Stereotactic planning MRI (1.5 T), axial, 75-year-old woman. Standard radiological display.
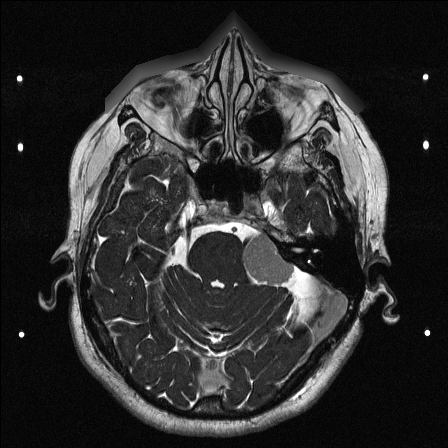
CISS, slice 35 of 80 (counted upward, 1.5 mm apart).
Findings:
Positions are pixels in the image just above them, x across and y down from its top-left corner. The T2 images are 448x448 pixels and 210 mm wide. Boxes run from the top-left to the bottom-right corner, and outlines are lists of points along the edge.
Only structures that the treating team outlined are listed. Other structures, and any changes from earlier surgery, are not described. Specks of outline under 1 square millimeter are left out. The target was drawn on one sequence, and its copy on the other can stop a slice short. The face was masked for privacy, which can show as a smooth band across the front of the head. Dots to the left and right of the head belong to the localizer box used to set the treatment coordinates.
Acoustic neuroma (vestibular schwannoma) on the left, box {"x1": 243, "y1": 233, "x2": 298, "y2": 286}. Longest in-plane diameter 29 mm, perpendicular width 20 mm. Compared with the bright fluid it appears gray.
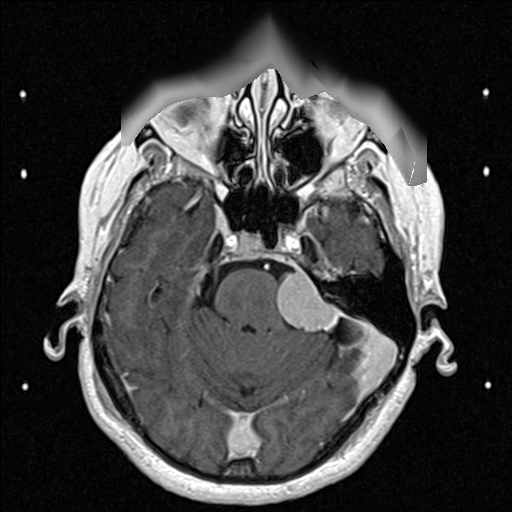
Nearly the same level, T1-weighted with contrast, slice 44/120.
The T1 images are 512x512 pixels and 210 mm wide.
Schwannoma, box {"x1": 277, "y1": 270, "x2": 340, "y2": 331}. Longest in-plane diameter 28 mm, perpendicular width 19 mm. It enhances strongly and fairly evenly.
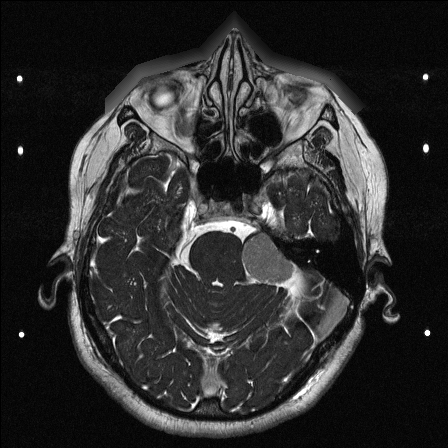
Slice 36 of 80, CISS.
Schwannoma, box {"x1": 242, "y1": 233, "x2": 295, "y2": 285}. Longest in-plane diameter 28 mm, perpendicular width 20 mm.
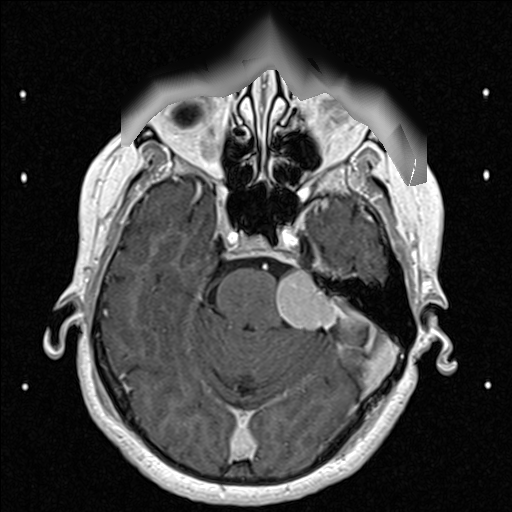
Nearly the same level, T1-weighted with contrast, slice 45/120.
Schwannoma, box {"x1": 276, "y1": 271, "x2": 337, "y2": 330}. Longest in-plane diameter 28 mm, perpendicular width 21 mm.
Impression:
These levels pass through the upper part of a left acoustic neuroma (vestibular schwannoma) that spans 24 mm from bottom to top.